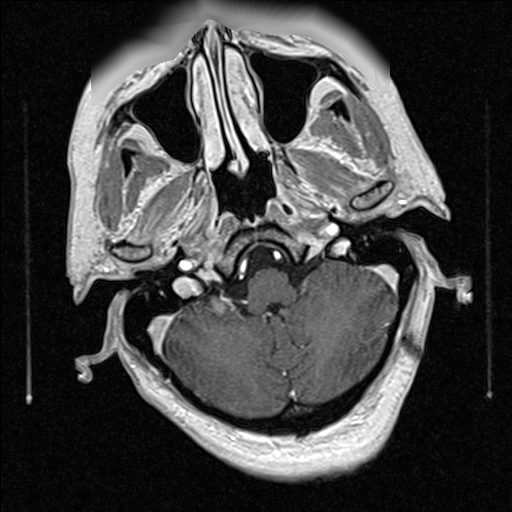
Stereotactic planning MRI (1.5 T), axial, 66-year-old female patient. Standard radiological display.
T1-weighted with contrast image, slice 24/120 from the bottom; slice spacing 1.5 mm.
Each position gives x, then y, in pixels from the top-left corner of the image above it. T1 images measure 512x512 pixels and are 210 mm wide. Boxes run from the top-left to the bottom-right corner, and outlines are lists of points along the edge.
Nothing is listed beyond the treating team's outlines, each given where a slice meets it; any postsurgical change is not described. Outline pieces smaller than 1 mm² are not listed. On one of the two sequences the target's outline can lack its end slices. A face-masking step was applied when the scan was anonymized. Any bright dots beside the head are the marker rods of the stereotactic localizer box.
On the patient's right side there is a vestibular schwannoma: outline [224, 311], [221, 313], [215, 312], [210, 304], [210, 300], [212, 298], [218, 299], [221, 302], [224, 303], [225, 306]. Longest in-plane diameter 7.3 mm, perpendicular width 4.9 mm. It is bright after contrast. The tumor's outline begins on this slice and continues upward.
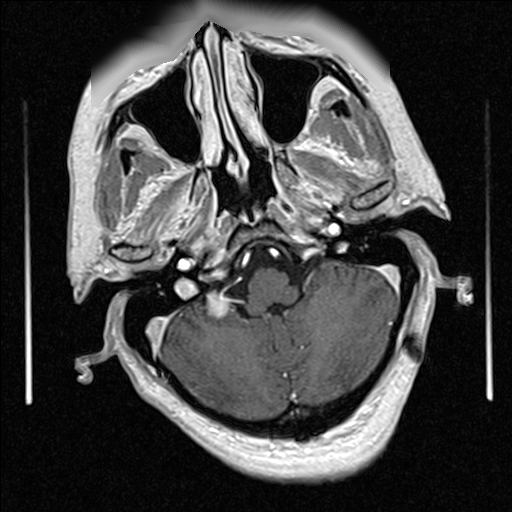
Next slice up, T1-weighted with contrast (25 of 120).
Schwannoma, outline [208, 314], [207, 297], [210, 293], [216, 291], [221, 299], [227, 301], [230, 303], [229, 312], [226, 316], [223, 317], [216, 318]. Longest in-plane diameter 12 mm, perpendicular width 9.6 mm. Enhancement is strong and mostly uniform.
These levels pass through the lower part of a right vestibular schwannoma that spans 21 mm from bottom to top.